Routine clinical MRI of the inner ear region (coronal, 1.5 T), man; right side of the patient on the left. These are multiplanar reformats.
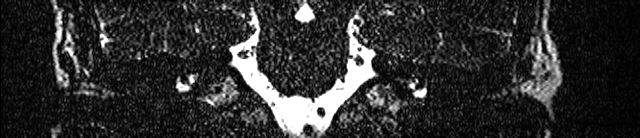
T2-weighted, slice 58 of 136 (counted from the front, 0.4 mm apart).
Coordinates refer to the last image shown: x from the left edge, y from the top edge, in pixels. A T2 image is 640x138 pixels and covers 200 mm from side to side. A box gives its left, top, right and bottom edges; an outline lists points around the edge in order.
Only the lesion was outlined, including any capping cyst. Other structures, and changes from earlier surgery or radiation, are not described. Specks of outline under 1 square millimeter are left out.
Right vestibular schwannoma (acoustic neuroma): box left=196, top=68, right=217, bottom=80. Longest in-plane diameter 6.6 mm, perpendicular width 4 mm. This is the most anterior slice with a tumor outline.
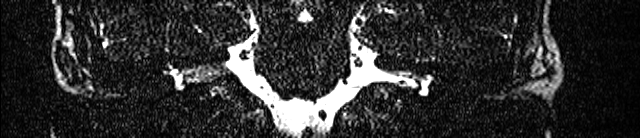
Slice 61 of 136.
Tumor: box left=193, top=64, right=228, bottom=82. Longest in-plane diameter 11 mm, perpendicular width 5.8 mm. Its signal is lower than that of CSF on this sequence.
These levels pass through the front part of the tumor, which measures 11 mm from front to back in all.